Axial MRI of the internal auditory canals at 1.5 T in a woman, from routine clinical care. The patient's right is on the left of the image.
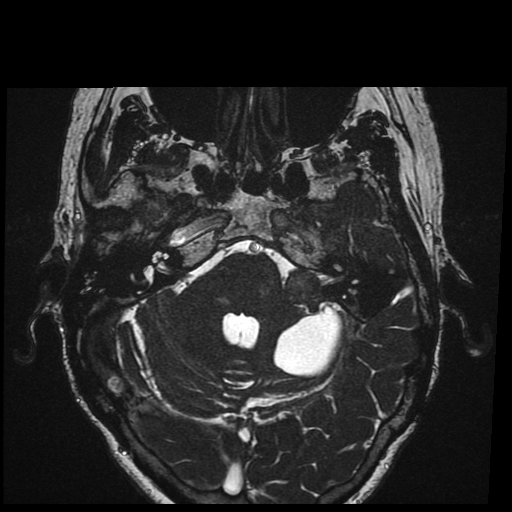
Heavily T2-weighted 3D FIESTA, slice 46 of 72 (counted upward, 0.5 mm apart).
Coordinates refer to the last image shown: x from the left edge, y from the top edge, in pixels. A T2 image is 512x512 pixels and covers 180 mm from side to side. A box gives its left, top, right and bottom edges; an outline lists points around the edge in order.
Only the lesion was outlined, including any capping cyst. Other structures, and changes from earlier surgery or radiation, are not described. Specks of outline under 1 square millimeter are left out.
Left vestibular schwannoma (acoustic neuroma): outline (295 269), (289 273), (285 283), (286 298), (294 305), (305 307), (308 315), (280 335), (275 344), (275 365), (292 374), (315 375), (337 351), (340 311), (336 309), (333 299), (321 293), (315 274), (309 270). Longest in-plane diameter 38 mm, perpendicular width 26 mm.
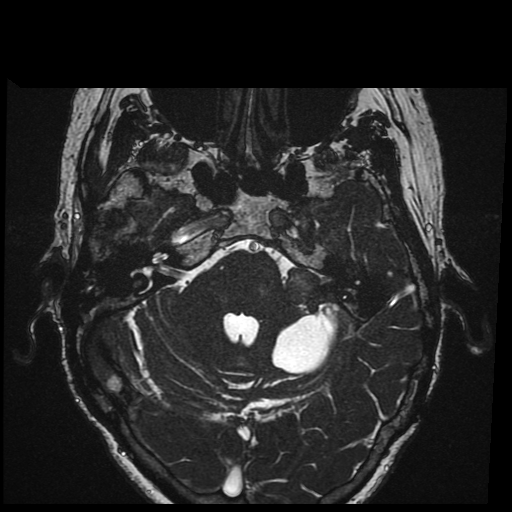
Slice 48 of 72.
Schwannoma, outline (294 267), (288 271), (286 294), (291 303), (304 305), (308 312), (280 333), (273 345), (273 361), (283 370), (301 373), (316 370), (328 351), (335 331), (336 302), (328 301), (320 292), (320 280), (316 274), (305 268). Longest in-plane diameter 37 mm, perpendicular width 21 mm.
These levels pass through the upper part of the tumor, which is 30 mm tall in all.